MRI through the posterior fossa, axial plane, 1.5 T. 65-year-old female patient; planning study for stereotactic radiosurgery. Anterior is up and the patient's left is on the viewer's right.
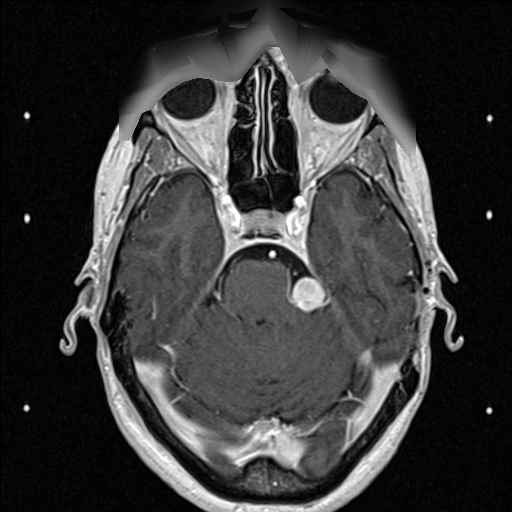
Slice 44 of 120, T1-weighted with contrast (1.5 mm spacing, numbered from below).
FINDINGS:
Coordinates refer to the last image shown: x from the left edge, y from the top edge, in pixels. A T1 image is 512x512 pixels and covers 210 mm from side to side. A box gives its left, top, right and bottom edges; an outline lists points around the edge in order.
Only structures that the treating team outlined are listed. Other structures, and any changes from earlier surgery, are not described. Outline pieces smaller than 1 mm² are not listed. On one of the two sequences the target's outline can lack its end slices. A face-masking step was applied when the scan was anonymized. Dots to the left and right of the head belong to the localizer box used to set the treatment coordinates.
Left acoustic neuroma (vestibular schwannoma): box left=291, top=277, right=324, bottom=311. It measures 14 x 14 mm on this slice (longest diameter and the width at right angles to it). Enhancement is strong and mostly uniform.
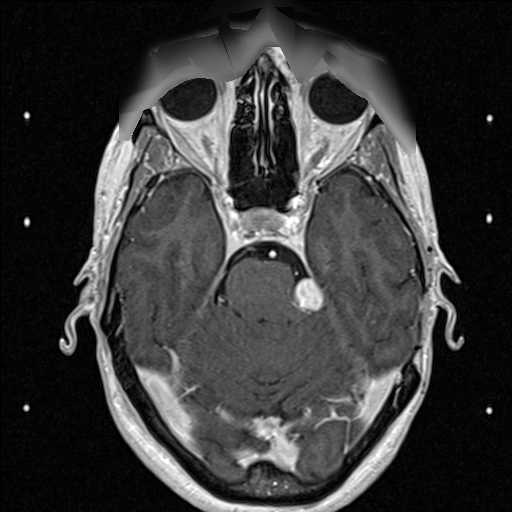
Slice 45 of 120, T1-weighted with contrast.
Tumor: box left=294, top=278, right=323, bottom=310. It measures 13 x 11 mm on this slice (longest diameter and the width at right angles to it).
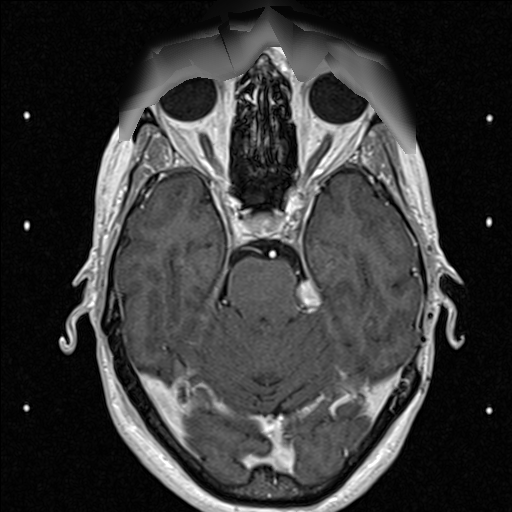
Slice 46 of 120, T1-weighted with contrast.
Tumor: box left=297, top=282, right=321, bottom=306. It measures 12 x 8.4 mm on this slice (longest diameter and the width at right angles to it). It is bright after contrast. This slice clips the upper edge of the tumor.
Impression:
These levels pass through the upper part of the tumor, which is 24 mm tall in all.